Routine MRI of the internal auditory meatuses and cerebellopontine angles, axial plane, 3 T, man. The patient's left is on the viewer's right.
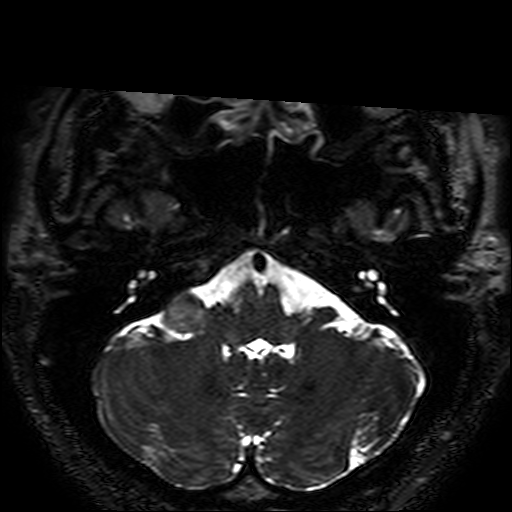
T2-weighted 3D DRIVE, slice 30 of 75 (counted upward, 0.5 mm apart).
Findings:
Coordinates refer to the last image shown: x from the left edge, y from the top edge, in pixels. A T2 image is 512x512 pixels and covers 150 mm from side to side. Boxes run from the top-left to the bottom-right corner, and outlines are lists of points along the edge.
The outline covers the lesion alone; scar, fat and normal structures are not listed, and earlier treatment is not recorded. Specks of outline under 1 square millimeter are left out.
There is a right-sided acoustic neuroma (vestibular schwannoma), outline [185,291], [170,302], [166,311], [165,322], [178,333], [193,332], [201,335], [209,329], [212,321], [211,316], [201,298]. On this slice it is 14 mm along its longest axis and 12 mm across. Its signal is lower than that of CSF on this sequence.
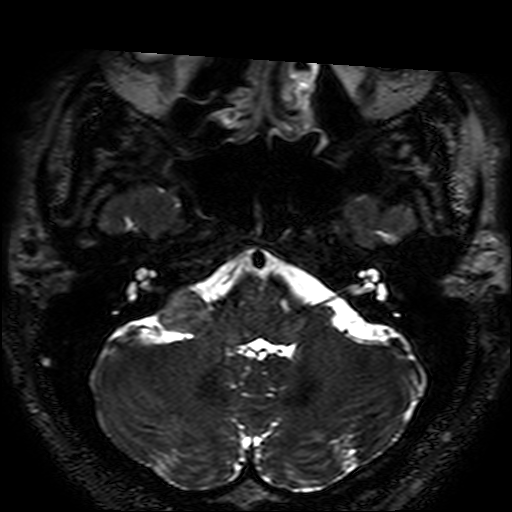
1 mm higher: slice 32/75.
The tumor on this image: 2 parts, outline [176,289], [170,295], [161,313], [160,321], [163,326], [172,332], [202,333], [212,326], [213,318], [205,302], [184,287]; box {"left": 152, "top": 287, "right": 164, "bottom": 293}. Its signal is lower than that of CSF on this sequence.
IMPRESSION:
These levels pass through the lower part of the tumor, which is 16 mm tall in all.